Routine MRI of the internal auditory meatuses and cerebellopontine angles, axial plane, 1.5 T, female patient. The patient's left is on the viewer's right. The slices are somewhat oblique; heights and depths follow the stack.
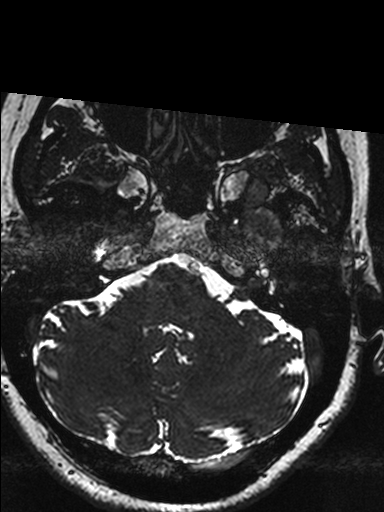
Slice 31 of 64, high-resolution T2-weighted (CISS) (0.7 mm spacing, numbered from below).
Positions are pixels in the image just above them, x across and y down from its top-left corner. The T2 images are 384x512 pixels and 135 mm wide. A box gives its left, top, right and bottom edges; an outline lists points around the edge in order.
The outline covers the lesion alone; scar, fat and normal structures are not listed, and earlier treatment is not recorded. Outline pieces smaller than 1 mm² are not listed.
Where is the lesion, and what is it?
On the patient's left side there is a vestibular schwannoma: box (x1=234 y1=278 x2=269 y2=300). On this slice it is 14 mm along its longest axis and 6.7 mm across. It is darker than the cerebrospinal fluid.
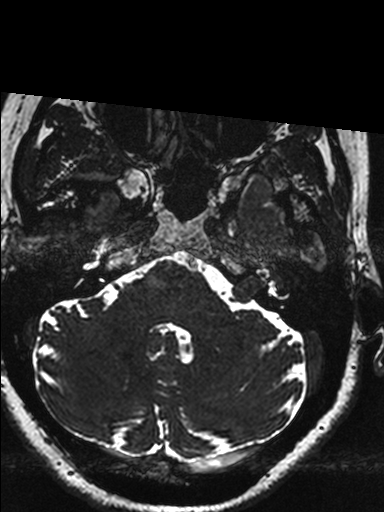
1.4 mm higher: slice 33/64.
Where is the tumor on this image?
Tumor: box (x1=233 y1=275 x2=268 y2=303). On this slice it is 13 mm along its longest axis and 8.3 mm across.
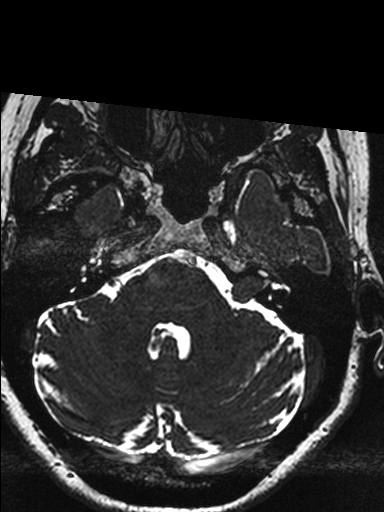
1.4 mm higher: slice 35/64.
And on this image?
Tumor: box (x1=232 y1=277 x2=264 y2=303). On this slice it is 12 mm along its longest axis and 8.9 mm across. Compared with the bright fluid it appears gray.
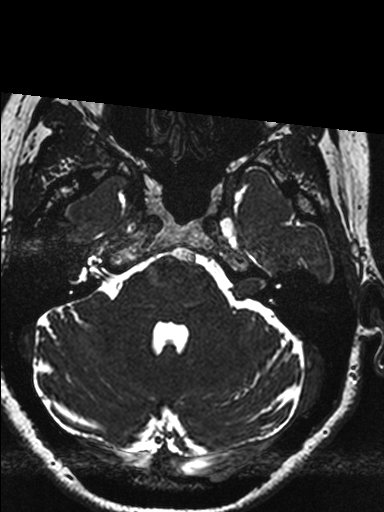
1.4 mm higher: slice 37/64.
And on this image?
Tumor: box (x1=233 y1=278 x2=265 y2=300). On this slice it is 12 mm along its longest axis and 7 mm across.
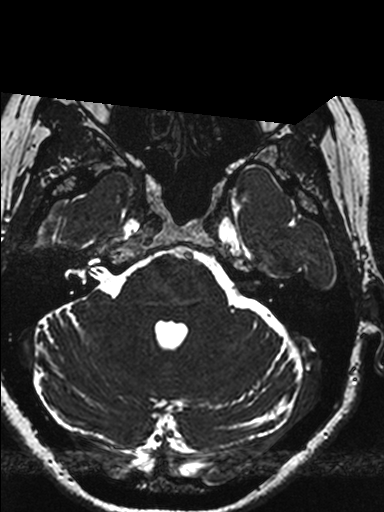
1.4 mm higher: slice 39/64.
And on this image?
Tumor: box (x1=235 y1=281 x2=257 y2=293). On this slice it is 7.9 mm along its longest axis and 4.1 mm across. This slice clips the upper edge of the tumor.
These levels pass through most of a left vestibular schwannoma that spans 7 mm from bottom to top.